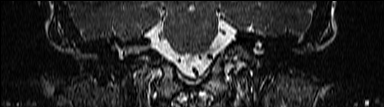
Coronal reformats of a 1.5 T MRI of the head in a 48-year-old woman, acquired in the axial plane for Gamma Knife radiosurgery planning. The head is up and the patient's right is on the left of the image.
Coronal view, high-resolution T2-weighted.
FINDINGS:
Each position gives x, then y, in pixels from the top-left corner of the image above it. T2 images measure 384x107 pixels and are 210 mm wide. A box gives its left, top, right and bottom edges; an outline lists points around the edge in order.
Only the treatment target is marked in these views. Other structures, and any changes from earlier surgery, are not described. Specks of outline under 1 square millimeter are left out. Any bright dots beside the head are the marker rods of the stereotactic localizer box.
Right acoustic neuroma (vestibular schwannoma): box {"left": 126, "top": 47, "right": 150, "bottom": 55}. Transverse 13 mm, craniocaudal 4.4 mm in this plane. Compared with the bright fluid it appears gray.
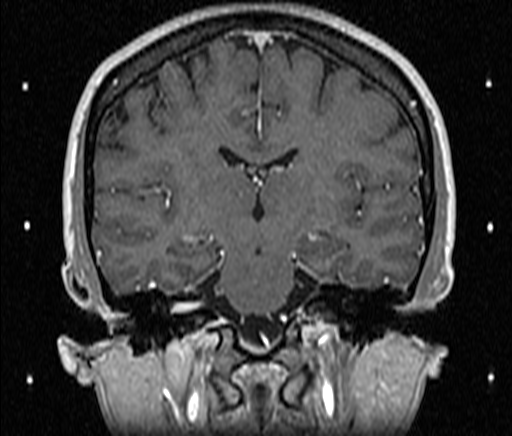
The same plane, post-gadolinium T1-weighted.
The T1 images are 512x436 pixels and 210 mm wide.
Schwannoma, box {"left": 171, "top": 302, "right": 203, "bottom": 313}. Transverse 13 mm, craniocaudal 4.5 mm in this plane. Enhancement is strong and mostly uniform.
Impression:
From the outlines on all axial T1 slices, the tumor spans 15 mm from side to side, 9.2 mm from front to back and 6 mm from bottom to top; its volume is 0.20 cm³.